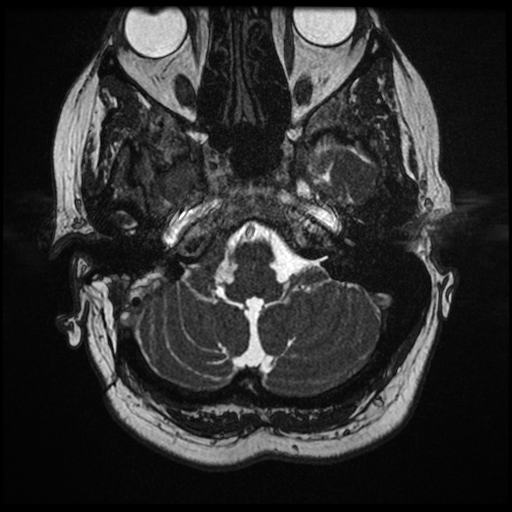
Axial MRI of the internal auditory canals at 1.5 T in a female patient, from routine clinical care. The patient's right is on the left of the image.
Slice 47 of 116, heavily T2-weighted 3D FIESTA (0.5 mm spacing, numbered from below).
Findings:
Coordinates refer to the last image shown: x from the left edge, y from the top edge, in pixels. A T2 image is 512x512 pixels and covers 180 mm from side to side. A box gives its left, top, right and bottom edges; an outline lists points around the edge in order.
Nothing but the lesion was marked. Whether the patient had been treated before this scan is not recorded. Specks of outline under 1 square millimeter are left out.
There is a right-sided vestibular schwannoma (acoustic neuroma), outline (224, 247), (216, 247), (212, 251), (208, 252), (206, 255), (204, 255), (204, 258), (202, 259), (202, 264), (204, 264), (204, 265), (219, 264), (224, 256). Longest in-plane diameter 9.7 mm, perpendicular width 5.7 mm. Its signal is lower than that of CSF on this sequence. This is the lowest slice with a tumor outline.
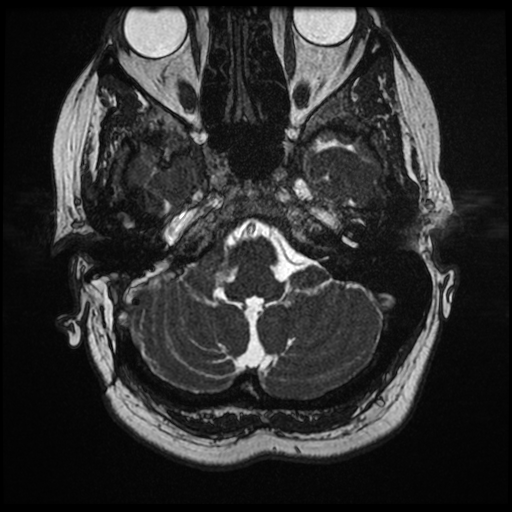
Slice 49 of 116.
The tumor on this image: outline (222, 241), (220, 241), (217, 245), (215, 245), (209, 251), (207, 251), (200, 259), (199, 264), (204, 272), (213, 272), (217, 270), (224, 260), (224, 246). Longest in-plane diameter 12 mm, perpendicular width 7.5 mm. Compared with the bright fluid it appears gray.
Impression:
These levels pass through the lower part of the tumor, which is 18 mm tall in all.